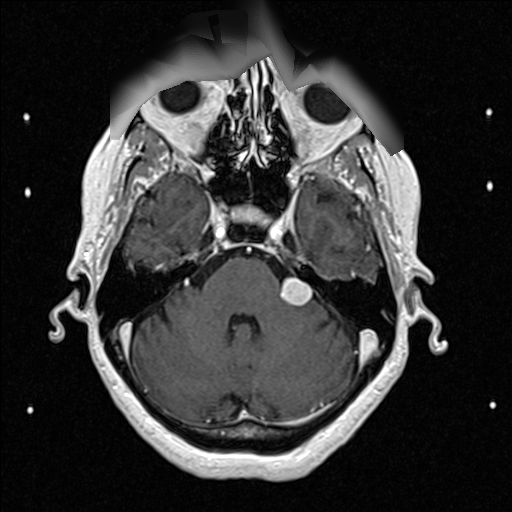
MRI through the posterior fossa, axial plane, 1.5 T. 71-year-old female patient; planning study for stereotactic radiosurgery. Anterior is up and the patient's left is on the viewer's right.
T1-weighted with contrast image, slice 42/120 from the bottom; slice spacing 1.5 mm.
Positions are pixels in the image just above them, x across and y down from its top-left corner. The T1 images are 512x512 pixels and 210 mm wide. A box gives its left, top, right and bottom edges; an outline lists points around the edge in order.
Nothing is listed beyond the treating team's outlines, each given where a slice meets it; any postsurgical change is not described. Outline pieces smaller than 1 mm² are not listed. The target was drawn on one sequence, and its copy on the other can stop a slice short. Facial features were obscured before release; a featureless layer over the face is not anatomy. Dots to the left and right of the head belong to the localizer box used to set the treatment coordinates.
On the patient's left side there is an acoustic neuroma (vestibular schwannoma): outline [282,289], [283,283], [286,279], [290,278], [297,278], [310,287], [312,290], [312,295], [308,301], [303,305], [295,305], [285,300], [283,296]. It measures 13 x 11 mm on this slice (longest diameter and the width at right angles to it). Enhancement is strong and mostly uniform.
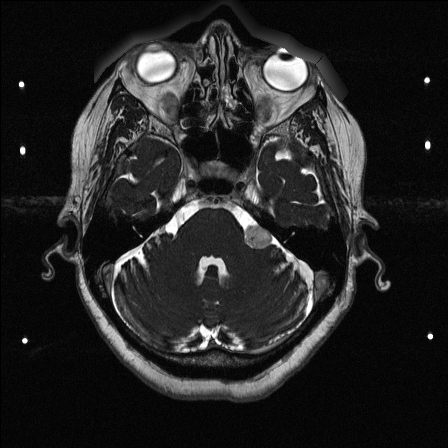
The matching CISS slice (41 of 80).
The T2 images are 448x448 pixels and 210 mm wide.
The tumor on this image: outline [271,242], [268,245], [263,249], [257,249], [248,245], [246,240], [246,235], [247,230], [251,226], [258,226], [270,233], [271,236]. It measures 12 x 11 mm on this slice (longest diameter and the width at right angles to it). Its signal is lower than that of CSF on this sequence.
This level passes through the middle part of the tumor, which is 12 mm tall in all.